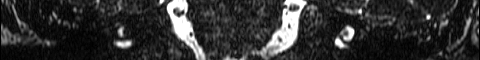
Coronal MRI of the internal auditory canals at 3 T in a woman, from routine clinical care. The patient's right is on the left of the image.
T2-weighted 3D DRIVE, slice 15 of 50 (counted from the front, 0.4 mm apart).
FINDINGS:
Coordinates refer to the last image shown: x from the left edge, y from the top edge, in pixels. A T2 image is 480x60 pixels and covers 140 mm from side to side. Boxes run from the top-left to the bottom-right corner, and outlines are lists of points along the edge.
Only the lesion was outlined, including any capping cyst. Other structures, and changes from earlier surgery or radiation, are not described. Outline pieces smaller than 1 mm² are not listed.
Right acoustic neuroma (vestibular schwannoma): box left=124, top=31, right=139, bottom=37. On this slice it is 4.4 mm along its longest axis and 2 mm across.
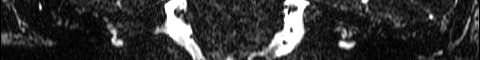
Slice 18 of 50.
Schwannoma, box left=119, top=21, right=153, bottom=37. On this slice it is 10 mm along its longest axis and 4.9 mm across.
Summary:
These levels pass through the front part of a right acoustic neuroma (vestibular schwannoma) that spans 8 mm from front to back.